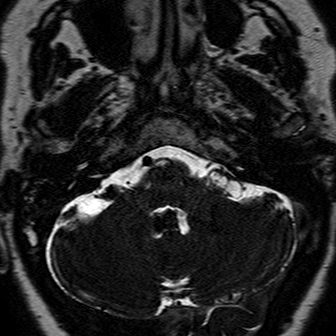
Routine MRI of the internal auditory meatuses and cerebellopontine angles, axial plane, 1.5 T, woman. The patient's left is on the viewer's right.
High-resolution T2-weighted (DRIVE) image, slice 9/40 from the bottom; slice spacing 0.7 mm.
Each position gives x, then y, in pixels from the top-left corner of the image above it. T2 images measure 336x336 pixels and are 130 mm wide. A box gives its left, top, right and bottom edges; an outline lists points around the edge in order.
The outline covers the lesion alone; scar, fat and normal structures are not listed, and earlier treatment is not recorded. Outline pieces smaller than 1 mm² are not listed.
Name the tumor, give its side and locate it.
There is a left-sided vestibular schwannoma, outline (207 175), (206 185), (207 188), (212 192), (215 192), (220 195), (232 196), (235 199), (239 199), (243 196), (245 186), (243 186), (230 173), (222 170), (212 170). On this slice it is 16 mm along its longest axis and 9.8 mm across.
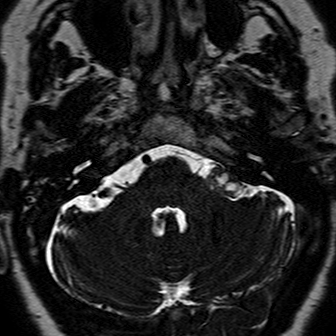
Slice 11 of 40.
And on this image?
Schwannoma, outline (213 168), (205 178), (205 187), (214 195), (230 196), (232 198), (237 198), (242 193), (242 191), (246 189), (246 185), (241 180), (239 180), (231 170), (227 169), (225 166), (216 166). On this slice it is 16 mm along its longest axis and 12 mm across.
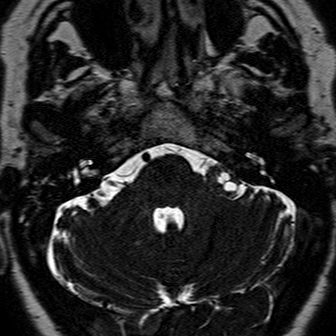
Slice 13 of 40.
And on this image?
Schwannoma, outline (209 167), (206 171), (206 182), (209 190), (211 190), (215 194), (227 196), (230 199), (236 198), (241 193), (243 183), (236 177), (234 173), (231 173), (227 168), (223 166). On this slice it is 16 mm along its longest axis and 11 mm across.
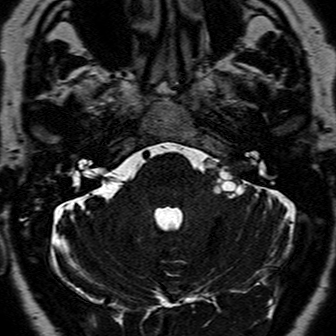
Slice 15 of 40.
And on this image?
Schwannoma, outline (207 160), (203 174), (204 188), (208 192), (224 201), (236 199), (245 193), (247 187), (236 173), (238 171), (248 170), (249 164), (216 164), (213 160). On this slice it is 20 mm along its longest axis and 19 mm across.
These levels pass through the lower part of a left vestibular schwannoma that spans 20 mm from bottom to top.